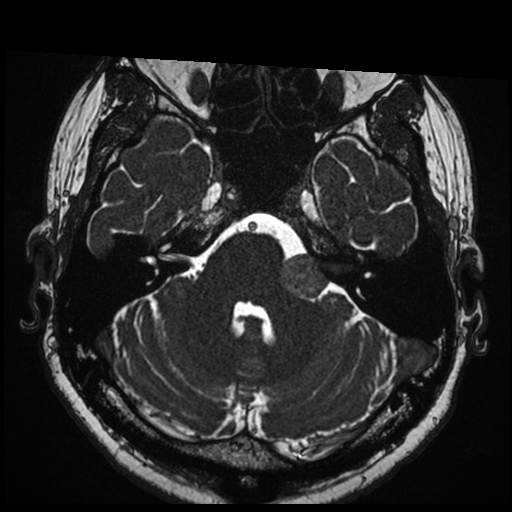
Axial MRI of the internal auditory canals at 1.5 T in a male patient, from routine clinical care. The patient's right is on the left of the image.
Heavily T2-weighted 3D FIESTA, slice 62 of 116 (counted upward, 0.5 mm apart).
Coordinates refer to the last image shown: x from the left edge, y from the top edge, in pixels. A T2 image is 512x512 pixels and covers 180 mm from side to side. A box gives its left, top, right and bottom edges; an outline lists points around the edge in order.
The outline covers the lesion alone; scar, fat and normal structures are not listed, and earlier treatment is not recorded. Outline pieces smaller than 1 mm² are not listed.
Left vestibular schwannoma: box {"left": 279, "top": 254, "right": 351, "bottom": 299}. On this slice it is 26 mm along its longest axis and 16 mm across. Its signal is lower than that of CSF on this sequence.
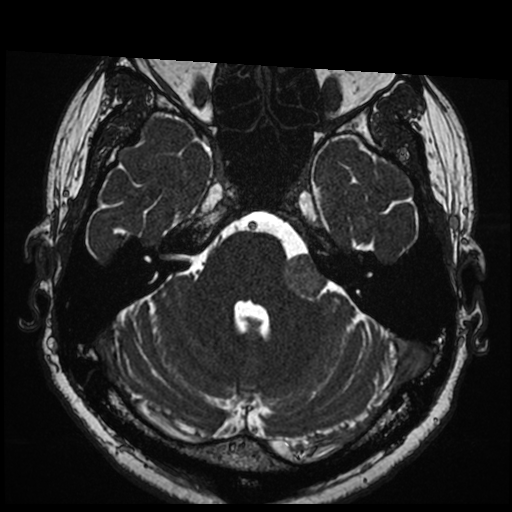
Slice 64 of 116, 1 mm higher.
Schwannoma, box {"left": 283, "top": 254, "right": 327, "bottom": 298}. On this slice it is 16 mm along its longest axis and 16 mm across.
These levels pass through the upper part of the tumor, which is 18 mm tall in all.